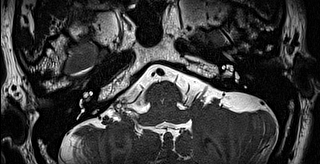
Axial 3 T MRI through the temporal bones and posterior fossa of a male patient; standard radiological display.
Heavily T2-weighted image, slice 37/80 from the bottom; slice spacing 0.5 mm.
Findings:
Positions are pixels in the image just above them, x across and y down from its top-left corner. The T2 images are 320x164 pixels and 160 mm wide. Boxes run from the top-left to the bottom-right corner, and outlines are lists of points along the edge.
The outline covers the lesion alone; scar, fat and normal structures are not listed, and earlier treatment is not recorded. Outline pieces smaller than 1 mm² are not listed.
Right vestibular schwannoma: box [114, 97, 127, 112]. On this slice it is 8.7 mm along its longest axis and 6.9 mm across. The tumor's outline begins on this slice and continues upward.
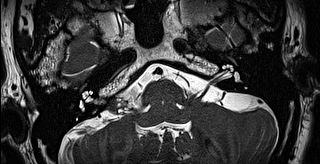
Slice 39 of 80, 1 mm higher.
Schwannoma, box [108, 98, 128, 115]. On this slice it is 11 mm along its longest axis and 9.6 mm across.
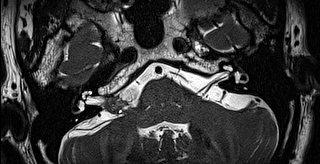
Slice 41 of 80, 1 mm higher.
Schwannoma, box [100, 97, 128, 113]. On this slice it is 14 mm along its longest axis and 8.3 mm across. Compared with the bright fluid it appears gray.
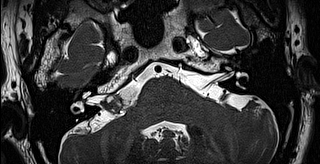
Slice 43 of 80, 1 mm higher.
Schwannoma, box [100, 94, 122, 113]. On this slice it is 12 mm along its longest axis and 11 mm across.
IMPRESSION:
These levels pass through the lower part of a right vestibular schwannoma that spans 12 mm from bottom to top.